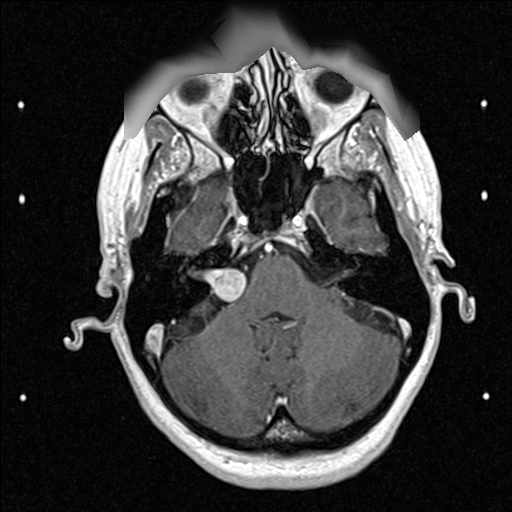
50-year-old woman. Axial 1.5 T MRI through the skull base and posterior fossa, done to plan Gamma Knife treatment; right side of the patient on the left.
T1-weighted with contrast, slice 37 of 120 (counted upward, 1.5 mm apart).
Findings:
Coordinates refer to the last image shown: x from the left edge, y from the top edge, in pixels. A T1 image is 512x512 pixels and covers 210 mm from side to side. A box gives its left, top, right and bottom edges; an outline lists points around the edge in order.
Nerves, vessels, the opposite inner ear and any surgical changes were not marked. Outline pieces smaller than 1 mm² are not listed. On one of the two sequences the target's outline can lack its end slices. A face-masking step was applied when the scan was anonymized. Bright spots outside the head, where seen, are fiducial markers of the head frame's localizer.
Right vestibular schwannoma: box {"left": 203, "top": 269, "right": 247, "bottom": 302}. Longest in-plane diameter 18 mm, perpendicular width 14 mm. It enhances strongly and fairly evenly.
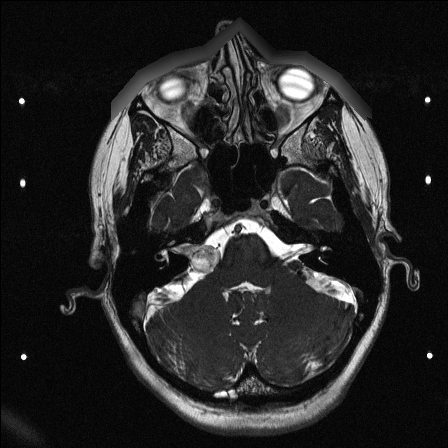
High-resolution T2-weighted (CISS) image at about the same level (slice 33 of 80).
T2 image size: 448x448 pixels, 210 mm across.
The tumor on this image: box {"left": 181, "top": 244, "right": 219, "bottom": 273}. Longest in-plane diameter 18 mm, perpendicular width 14 mm.
Right cochlea: box {"left": 168, "top": 240, "right": 175, "bottom": 246}.
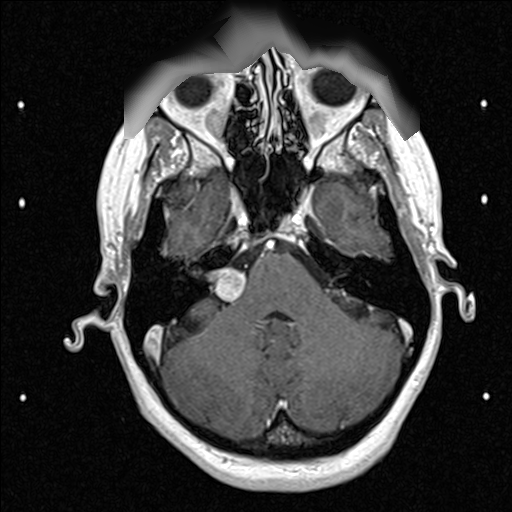
Next slice up, T1-weighted with contrast (38 of 120).
The tumor on this image: box {"left": 207, "top": 269, "right": 246, "bottom": 302}. Longest in-plane diameter 16 mm, perpendicular width 13 mm. It is bright after contrast.
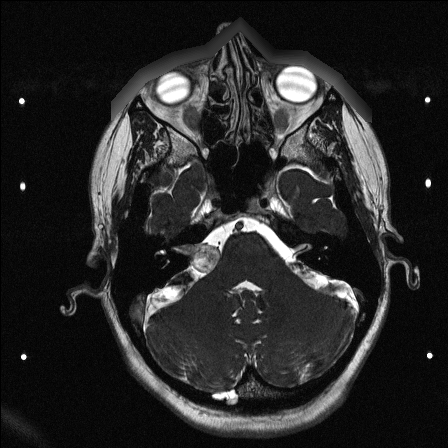
High-resolution T2-weighted (CISS) image at about the same level (slice 34 of 80).
The tumor on this image: box {"left": 185, "top": 244, "right": 219, "bottom": 273}. Longest in-plane diameter 16 mm, perpendicular width 13 mm.
IMPRESSION:
These levels pass through the middle part of a right vestibular schwannoma that spans 12 mm from bottom to top.
The shortest distance from the tumor to the cochlea, over all slices, is 3.8 mm.